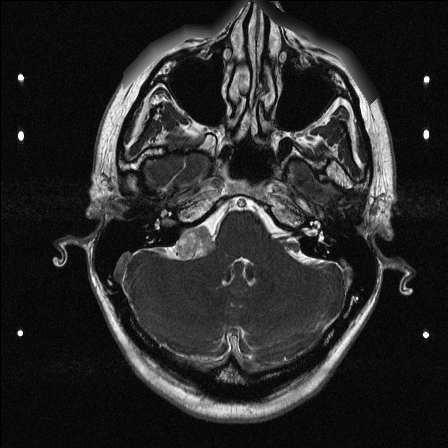
Axial MRI of the head at 1.5 T in a 45-year-old female patient, acquired for Gamma Knife radiosurgery planning. The patient's right is on the left of the image.
Thin-slice T2-weighted CISS image, slice 27/80 from the bottom; slice spacing 1.5 mm.
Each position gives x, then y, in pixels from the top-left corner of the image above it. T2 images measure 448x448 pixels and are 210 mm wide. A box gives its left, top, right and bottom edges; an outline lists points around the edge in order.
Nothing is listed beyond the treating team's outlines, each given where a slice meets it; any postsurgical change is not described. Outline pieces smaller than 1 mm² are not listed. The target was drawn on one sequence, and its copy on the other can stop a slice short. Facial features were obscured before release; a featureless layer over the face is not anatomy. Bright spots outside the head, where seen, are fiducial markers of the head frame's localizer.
There is a right-sided vestibular schwannoma, outline (207, 229), (213, 241), (210, 248), (197, 257), (187, 259), (180, 257), (176, 253), (176, 244), (184, 232), (199, 225). On this slice it is 18 mm along its longest axis and 14 mm across. It is darker than the cerebrospinal fluid.
Right cochlea: 2 parts, box [161, 210, 167, 217]; box [168, 212, 171, 216].
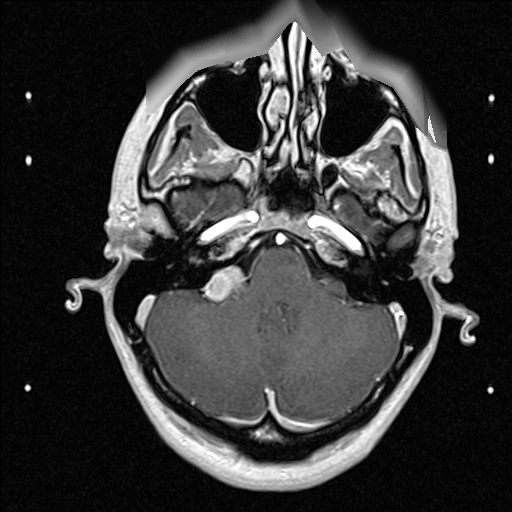
Contrast-enhanced T1-weighted 3D gradient-echo image at about the same level (slice 31 of 120).
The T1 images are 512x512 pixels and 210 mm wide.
The tumor on this image: outline (240, 270), (243, 277), (236, 287), (231, 290), (228, 296), (223, 300), (219, 302), (211, 300), (206, 295), (206, 285), (217, 272), (230, 266). On this slice it is 17 mm along its longest axis and 11 mm across. It enhances strongly and fairly evenly.
Right cochlea: 2 parts, box [191, 250, 195, 256]; box [196, 250, 200, 255].
This level passes through the lower part of a right vestibular schwannoma that spans 20 mm from bottom to top.
Over all slices, the tumor's outline comes within 1 mm of the cochlea's.